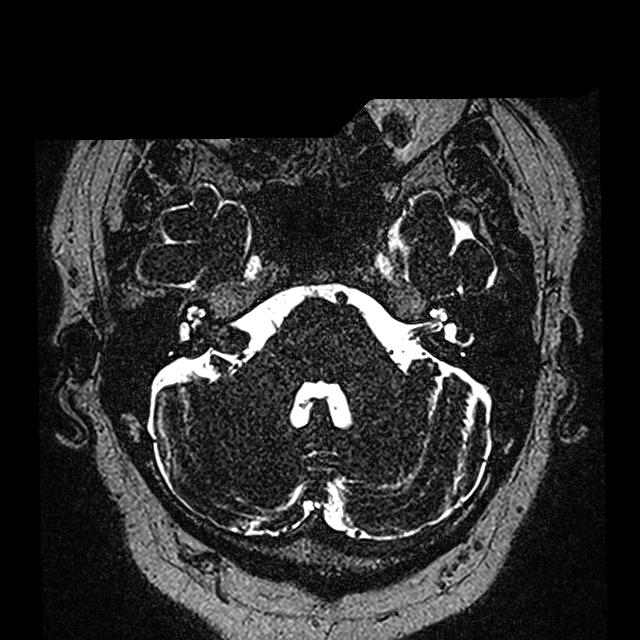
Axial 1.5 T MRI through the temporal bones and posterior fossa of a man; standard radiological display. The plane is angled, so extents across slices are measured along the stack.
Slice 38 of 72, T2-weighted 3D SPACE (0.6 mm spacing, numbered from below).
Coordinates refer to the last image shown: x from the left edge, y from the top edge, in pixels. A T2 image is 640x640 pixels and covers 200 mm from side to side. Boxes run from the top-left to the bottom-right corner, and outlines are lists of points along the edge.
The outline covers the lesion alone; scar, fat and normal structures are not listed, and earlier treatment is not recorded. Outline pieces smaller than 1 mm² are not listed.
There is a right-sided vestibular schwannoma, outline (199, 326), (199, 335), (201, 335), (205, 341), (207, 341), (218, 352), (238, 354), (243, 352), (249, 344), (249, 334), (242, 330), (236, 330), (230, 326), (224, 326), (222, 324), (213, 322), (202, 322). It measures 17 x 9 mm on this slice (longest diameter and the width at right angles to it). Compared with the bright fluid it appears gray.
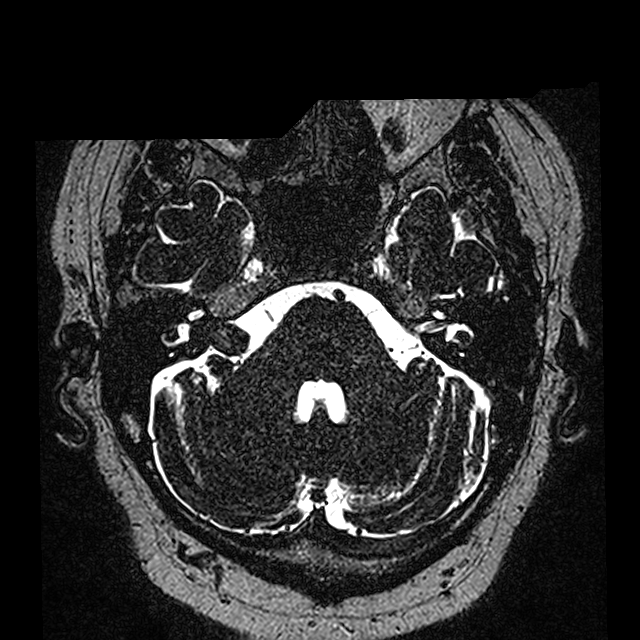
1.2 mm higher: slice 40/72.
Tumor: outline (196, 319), (195, 324), (198, 326), (199, 332), (202, 336), (208, 338), (215, 350), (225, 352), (231, 356), (239, 356), (248, 347), (249, 335), (234, 324), (216, 319). It measures 18 x 9.9 mm on this slice (longest diameter and the width at right angles to it). Its signal is lower than that of CSF on this sequence.
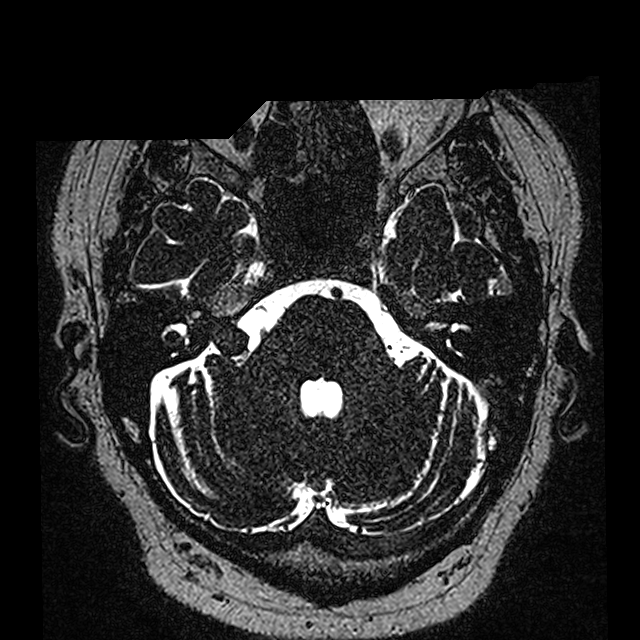
1.2 mm higher: slice 42/72.
Tumor: outline (195, 323), (195, 327), (207, 335), (223, 354), (227, 356), (243, 355), (247, 351), (249, 336), (235, 324), (213, 316), (204, 317). It measures 18 x 10 mm on this slice (longest diameter and the width at right angles to it).
These levels pass through the middle part of the tumor, which is 9.6 mm tall in all.